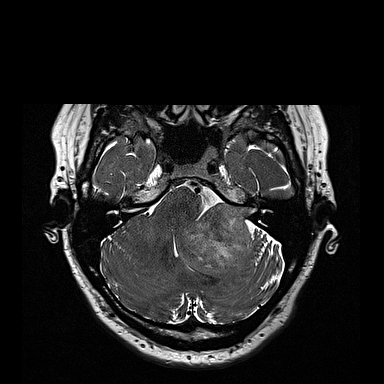
Axial MRI of the internal auditory canals at 3 T in a female patient, from routine clinical care. The patient's right is on the left of the image.
T2-weighted 3D SPACE, slice 41 of 80 (counted upward, 0.5 mm apart).
FINDINGS:
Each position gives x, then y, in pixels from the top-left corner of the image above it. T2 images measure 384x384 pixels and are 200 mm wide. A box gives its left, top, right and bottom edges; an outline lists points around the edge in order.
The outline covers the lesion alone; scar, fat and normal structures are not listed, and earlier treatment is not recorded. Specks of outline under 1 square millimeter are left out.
There is a left-sided vestibular schwannoma, outline (249, 207), (219, 203), (209, 208), (195, 222), (186, 226), (182, 238), (186, 250), (198, 256), (200, 262), (207, 263), (211, 269), (234, 269), (241, 258), (244, 258), (250, 233), (245, 222), (252, 210). On this slice it is 40 mm along its longest axis and 34 mm across. It is darker than the cerebrospinal fluid.
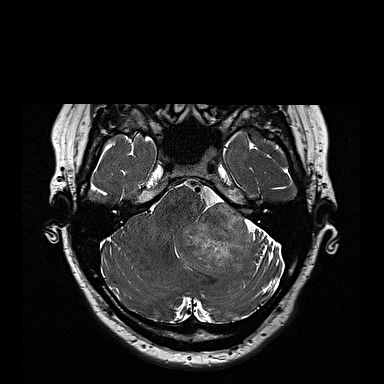
Slice 43 of 80.
The tumor on this image: outline (216, 203), (207, 208), (198, 220), (184, 226), (180, 235), (182, 245), (193, 255), (198, 256), (201, 262), (207, 263), (209, 268), (221, 269), (243, 257), (249, 246), (247, 223), (236, 210), (225, 203). On this slice it is 37 mm along its longest axis and 35 mm across.
IMPRESSION:
These levels pass through the middle part of a left vestibular schwannoma that spans 35 mm from bottom to top.